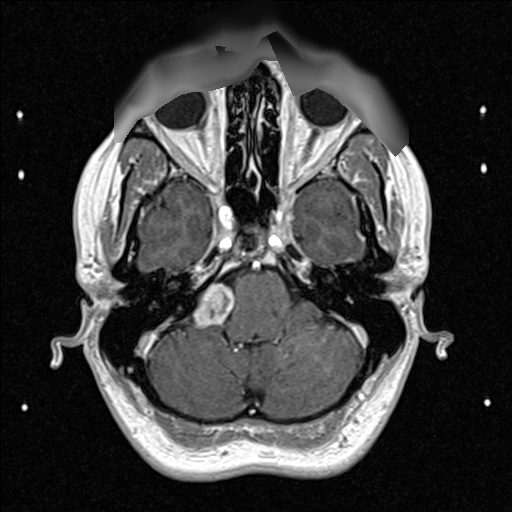
Stereotactic planning MRI (1.5 T), axial, 52-year-old woman. Standard radiological display.
Post-gadolinium T1-weighted image, slice 39/120 from the bottom; slice spacing 1.5 mm.
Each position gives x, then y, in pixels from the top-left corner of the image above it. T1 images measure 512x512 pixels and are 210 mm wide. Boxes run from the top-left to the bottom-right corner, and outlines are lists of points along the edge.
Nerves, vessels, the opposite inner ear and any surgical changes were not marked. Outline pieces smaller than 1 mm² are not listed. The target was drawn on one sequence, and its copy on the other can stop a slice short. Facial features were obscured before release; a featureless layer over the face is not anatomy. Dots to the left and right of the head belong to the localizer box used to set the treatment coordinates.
There is a right-sided vestibular schwannoma, box x1=194, y1=284, x2=235, y2=327. It measures 20 x 14 mm on this slice (longest diameter and the width at right angles to it). It is bright after contrast.
The right cochlea: 2 parts, box x1=167, y1=280, x2=176, y2=289; box x1=177, y1=282, x2=181, y2=288.
Brainstem: box x1=232, y1=272, x2=291, y2=337.
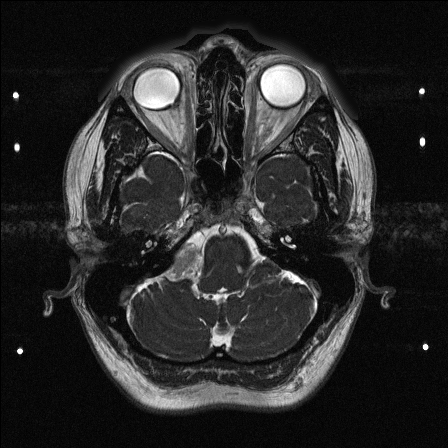
The matching heavily T2-weighted 3D CISS slice (20 of 80).
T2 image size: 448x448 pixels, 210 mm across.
Schwannoma, box x1=169, y1=244, x2=204, y2=281. It measures 20 x 13 mm on this slice (longest diameter and the width at right angles to it). It is darker than the cerebrospinal fluid.
The right cochlea: 2 parts, box x1=145, y1=240, x2=152, y2=248; box x1=154, y1=241, x2=157, y2=247.
Brainstem: box x1=202, y1=233, x2=253, y2=288.
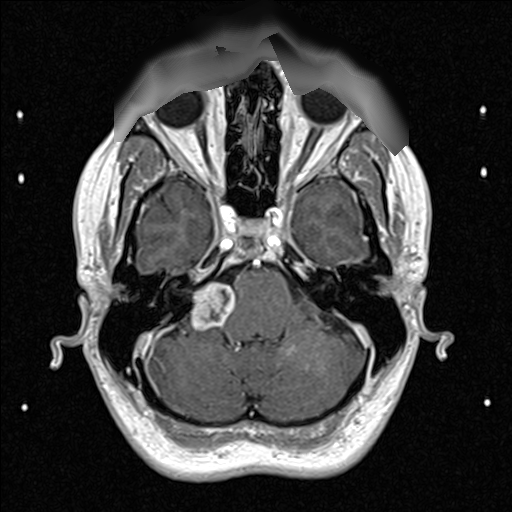
Post-gadolinium T1-weighted, one slice higher (40/120).
Schwannoma, box x1=192, y1=283, x2=235, y2=330. It measures 23 x 18 mm on this slice (longest diameter and the width at right angles to it). It enhances unevenly, with darker areas inside.
The right cochlea: box x1=168, y1=281, x2=180, y2=290.
Brainstem: box x1=232, y1=270, x2=294, y2=338.
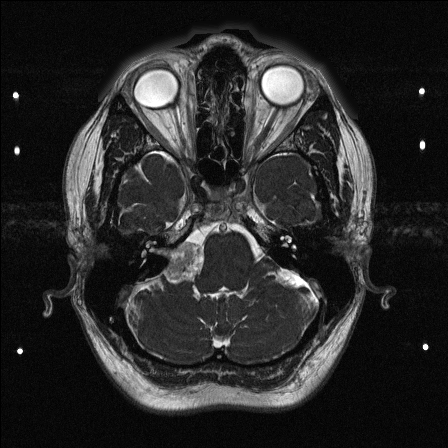
The matching heavily T2-weighted 3D CISS slice (21 of 80).
Schwannoma, box x1=167, y1=243, x2=204, y2=284. It measures 22 x 17 mm on this slice (longest diameter and the width at right angles to it).
The right cochlea: box x1=145, y1=240, x2=157, y2=248.
Brainstem: box x1=202, y1=232, x2=256, y2=290.
These levels pass through the lower part of a right vestibular schwannoma that spans 20 mm from bottom to top.
At their closest over all slices, the outlines of the tumor and the cochlea are 6.9 mm apart.